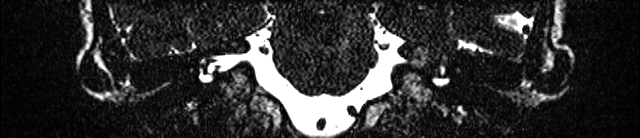
Routine MRI of the internal auditory meatuses and cerebellopontine angles, coronal plane, 1.5 T, woman. The patient's left is on the viewer's right. The slices were reformatted from a 3D acquisition.
Slice 30 of 68, T2-weighted (0.4 mm spacing, numbered from anterior to posterior).
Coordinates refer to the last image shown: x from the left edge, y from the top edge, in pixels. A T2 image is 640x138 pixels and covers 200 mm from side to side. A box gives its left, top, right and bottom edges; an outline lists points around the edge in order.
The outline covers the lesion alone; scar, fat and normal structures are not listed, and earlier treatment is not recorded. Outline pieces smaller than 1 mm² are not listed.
On the patient's left side there is a vestibular schwannoma: outline (412,50), (412,54), (409,56), (409,59), (413,69), (425,71), (427,75), (441,75), (441,70), (439,68), (440,64), (449,63), (448,53), (442,51), (441,48), (417,46). It measures 13 x 9 mm on this slice (longest diameter and the width at right angles to it). It is darker than the cerebrospinal fluid.
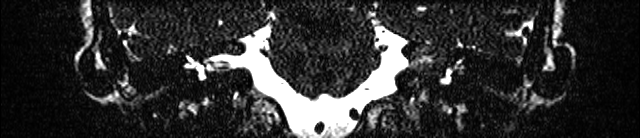
Slice 33 of 68, 1.2 mm further back.
Schwannoma, outline (411,50), (412,54), (409,56), (410,71), (415,71), (417,75), (443,75), (442,71), (444,67), (451,64), (451,60), (449,58), (450,52), (447,52), (445,48), (419,45), (415,46), (414,49). It measures 14 x 12 mm on this slice (longest diameter and the width at right angles to it). It is darker than the cerebrospinal fluid.
These levels pass through the front part of a left vestibular schwannoma that spans 13 mm from front to back.